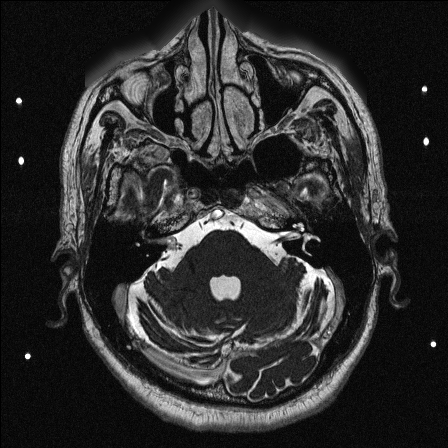
MRI through the posterior fossa, axial plane, 1.5 T. 81-year-old male patient; planning study for stereotactic radiosurgery. Anterior is up and the patient's left is on the viewer's right.
Slice 39 of 80, heavily T2-weighted 3D CISS (1 mm spacing, numbered from below).
Findings:
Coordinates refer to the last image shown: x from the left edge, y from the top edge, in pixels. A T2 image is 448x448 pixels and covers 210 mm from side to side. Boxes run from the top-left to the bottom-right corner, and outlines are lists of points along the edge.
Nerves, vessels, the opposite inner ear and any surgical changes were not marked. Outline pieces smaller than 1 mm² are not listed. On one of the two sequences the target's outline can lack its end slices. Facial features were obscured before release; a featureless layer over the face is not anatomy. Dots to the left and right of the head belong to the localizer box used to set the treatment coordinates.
Right vestibular schwannoma: box left=155, top=237, right=177, bottom=249. Longest in-plane diameter 11 mm, perpendicular width 5.3 mm.
IMPRESSION:
This level passes through the upper part of a right vestibular schwannoma that spans 7 mm from bottom to top.